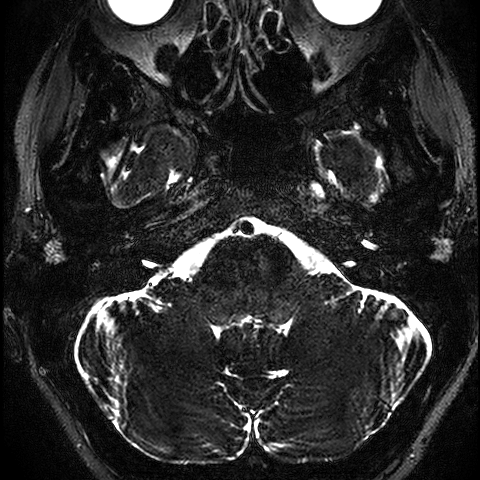
Routine MRI of the internal auditory meatuses and cerebellopontine angles, axial plane, 3 T, woman. The patient's left is on the viewer's right.
Slice 16 of 50, high-resolution T2-weighted (DRIVE) (0.5 mm spacing, numbered from below).
Findings:
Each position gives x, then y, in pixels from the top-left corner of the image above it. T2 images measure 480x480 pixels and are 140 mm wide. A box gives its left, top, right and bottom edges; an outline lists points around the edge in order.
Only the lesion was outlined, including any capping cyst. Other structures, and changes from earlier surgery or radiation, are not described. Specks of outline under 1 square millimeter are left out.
Vestibular schwannoma on the right, box x1=153, y1=265, x2=172, y2=275. On this slice it is 5.6 mm along its longest axis and 3.6 mm across. This is the lowest slice with a tumor outline.
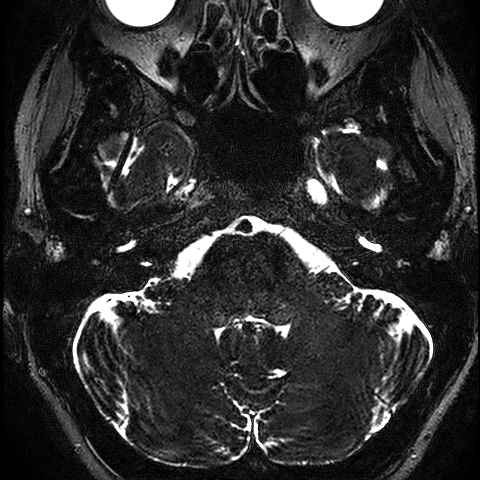
1 mm higher: slice 18/50.
Schwannoma, box x1=155, y1=258, x2=178, y2=278. On this slice it is 8.8 mm along its longest axis and 3.1 mm across.
IMPRESSION:
These levels pass through the lower part of the tumor, which is 12 mm tall in all.